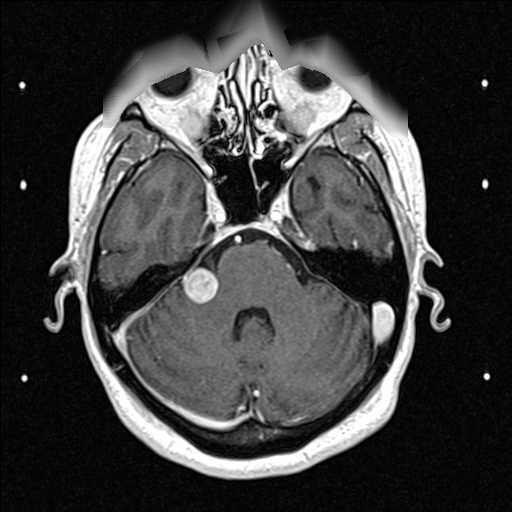
Stereotactic planning MRI (1.5 T), axial, 48-year-old female patient. Standard radiological display.
Contrast-enhanced T1-weighted 3D gradient-echo, slice 38 of 120 (counted upward, 1.5 mm apart).
Findings:
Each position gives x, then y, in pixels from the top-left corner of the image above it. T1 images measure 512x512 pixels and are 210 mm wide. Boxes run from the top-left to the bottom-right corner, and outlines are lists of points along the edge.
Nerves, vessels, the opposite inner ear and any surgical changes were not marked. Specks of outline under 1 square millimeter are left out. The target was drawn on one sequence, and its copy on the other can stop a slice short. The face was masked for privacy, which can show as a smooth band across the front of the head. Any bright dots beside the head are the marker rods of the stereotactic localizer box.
Right vestibular schwannoma: box x1=182, y1=268, x2=219, y2=305. Longest in-plane diameter 15 mm, perpendicular width 15 mm. Enhancement is strong and mostly uniform.
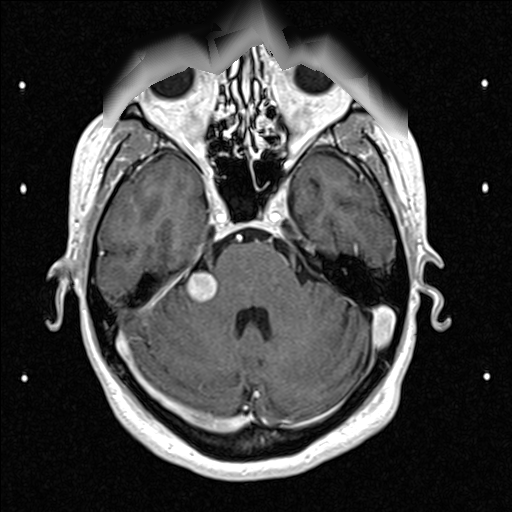
Slice 39 of 120, contrast-enhanced T1-weighted 3D gradient-echo.
The tumor on this image: box x1=187, y1=273, x2=218, y2=303. Longest in-plane diameter 13 mm, perpendicular width 12 mm.
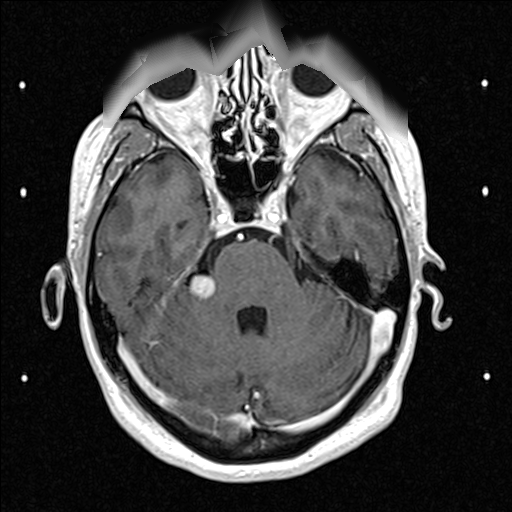
Slice 40 of 120, contrast-enhanced T1-weighted 3D gradient-echo.
The tumor on this image: box x1=193, y1=276, x2=216, y2=298. Longest in-plane diameter 11 mm, perpendicular width 8.1 mm. The lesion enhances. This slice clips the upper edge of the tumor.
Summary:
These levels pass through the upper part of the tumor, which is 14 mm tall in all.